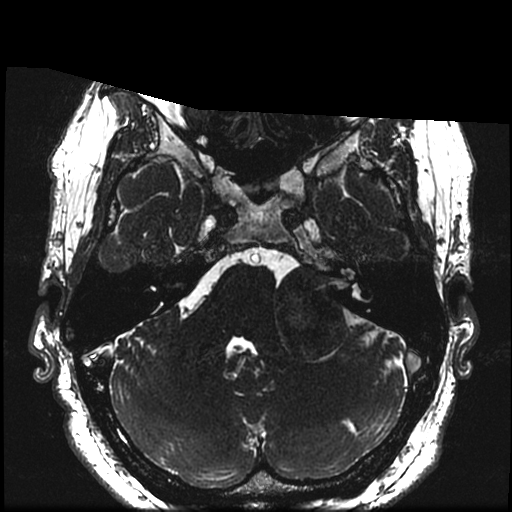
Axial MRI of the internal auditory canals at 3 T in a man, from routine clinical care. The patient's right is on the left of the image.
FIESTA image, slice 39/72 from the bottom; slice spacing 0.5 mm.
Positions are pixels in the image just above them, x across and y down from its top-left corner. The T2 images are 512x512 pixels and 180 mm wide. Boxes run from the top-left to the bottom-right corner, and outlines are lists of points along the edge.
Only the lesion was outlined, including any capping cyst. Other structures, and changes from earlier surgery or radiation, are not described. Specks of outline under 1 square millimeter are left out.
Left vestibular schwannoma: outline (299 267), (287 271), (274 295), (277 325), (293 357), (320 359), (343 341), (347 324), (341 307), (322 289), (335 278), (318 274), (310 267). Longest in-plane diameter 33 mm, perpendicular width 24 mm. Compared with the bright fluid it appears gray.
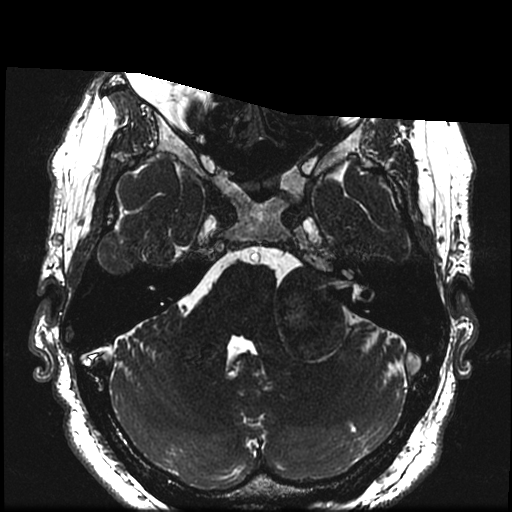
Slice 41 of 72.
Tumor: outline (296 267), (283 277), (277 288), (279 339), (283 349), (294 359), (304 363), (323 362), (344 341), (344 310), (331 295), (330 277), (317 270). Longest in-plane diameter 35 mm, perpendicular width 25 mm. It is darker than the cerebrospinal fluid.
The tumor is at its widest on slice 41: 35 x 25 mm. Over all slices it is 28 mm tall, with a volume of 12.0 cm³.